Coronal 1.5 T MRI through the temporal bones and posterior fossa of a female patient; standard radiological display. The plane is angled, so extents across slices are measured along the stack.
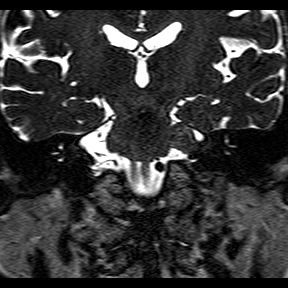
Slice 29 of 45, T2-weighted 3D DRIVE (0.7 mm spacing, numbered from anterior to posterior).
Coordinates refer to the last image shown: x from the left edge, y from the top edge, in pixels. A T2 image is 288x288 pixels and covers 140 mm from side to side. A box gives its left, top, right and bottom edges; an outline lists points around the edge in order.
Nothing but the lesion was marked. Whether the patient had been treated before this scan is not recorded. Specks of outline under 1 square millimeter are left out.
On the patient's left side there is an acoustic neuroma (vestibular schwannoma): box x1=166, y1=123, x2=205, y2=154. Longest in-plane diameter 20 mm, perpendicular width 14 mm. It is darker than the cerebrospinal fluid.
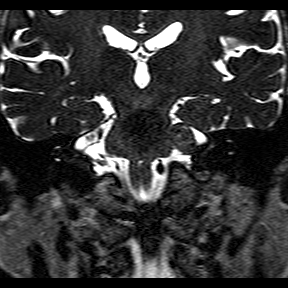
Slice 31 of 45, 1.4 mm further back.
The tumor on this image: box x1=166, y1=123, x2=198, y2=154. Longest in-plane diameter 17 mm, perpendicular width 14 mm. It is darker than the cerebrospinal fluid.
These levels pass through the middle part of a left acoustic neuroma (vestibular schwannoma) that spans 17 mm from front to back.